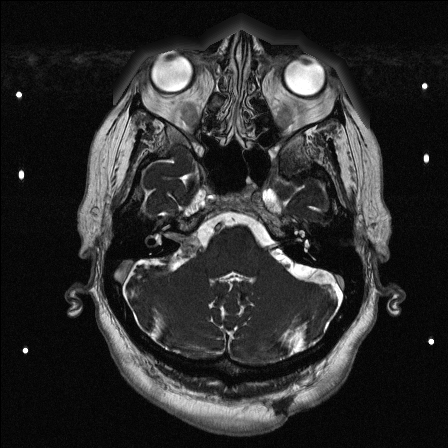
Stereotactic planning MRI (1.5 T), axial, 70-year-old woman. Standard radiological display.
Thin-slice T2-weighted CISS image, slice 26/80 from the bottom; slice spacing 1.5 mm.
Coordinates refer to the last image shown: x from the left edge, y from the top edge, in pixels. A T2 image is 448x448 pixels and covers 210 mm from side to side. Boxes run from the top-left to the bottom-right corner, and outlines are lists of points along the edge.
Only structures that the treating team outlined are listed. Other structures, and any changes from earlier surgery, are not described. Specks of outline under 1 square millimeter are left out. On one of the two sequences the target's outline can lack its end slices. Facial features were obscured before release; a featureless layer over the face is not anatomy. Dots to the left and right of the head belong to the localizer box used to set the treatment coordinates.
There is a right-sided acoustic neuroma (vestibular schwannoma), outline (200 249), (196 253), (187 255), (181 250), (180 244), (169 238), (168 235), (174 233), (198 237), (200 241). It measures 16 x 9.6 mm on this slice (longest diameter and the width at right angles to it). It is darker than the cerebrospinal fluid.
This level passes through the middle part of the tumor, which is 9 mm tall in all.